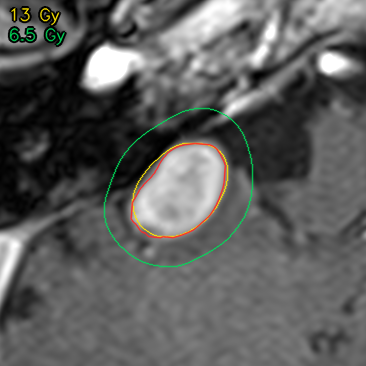
Radiosurgery plan review: outlines and dose lines on magnified axial MRI, field 50 mm wide, radiological orientation. 78-year-old woman.
Lower level, contrast-enhanced T1-weighted.
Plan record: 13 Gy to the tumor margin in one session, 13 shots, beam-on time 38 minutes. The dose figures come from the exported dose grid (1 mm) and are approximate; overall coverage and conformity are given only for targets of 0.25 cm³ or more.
The red line is the outline of the target, a right vestibular schwannoma (acoustic neuroma). The yellow line is the prescription isodose, 13 Gy, and the green line is half of it, 6.5 Gy. The prescription line covers about 98% of the target on this slice.
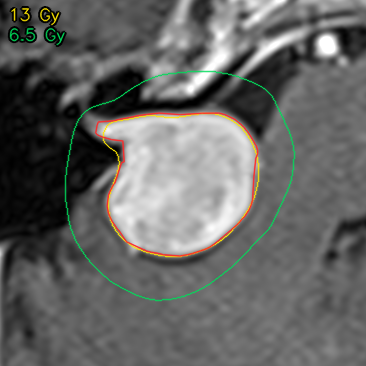
Contrast-enhanced T1-weighted, largest cross-section of the target.
The prescription line covers about 98% of the target on this slice.
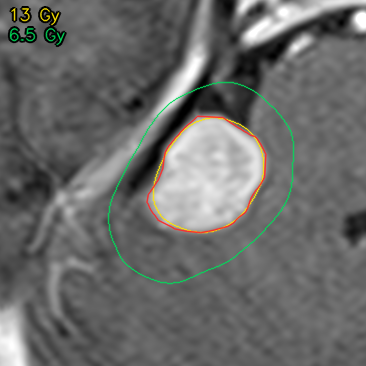
Upper level, contrast-enhanced T1-weighted.
The prescription line covers about 96% of the target on this slice.
The 13 Gy line is the 52% isodose (maximum about 25 Gy). It encloses 4.4 cm³ and covers about 96% of the 4.4 cm³ target, with selectivity near 0.95, a Paddick index near 0.92 and a gradient index near 2.7.